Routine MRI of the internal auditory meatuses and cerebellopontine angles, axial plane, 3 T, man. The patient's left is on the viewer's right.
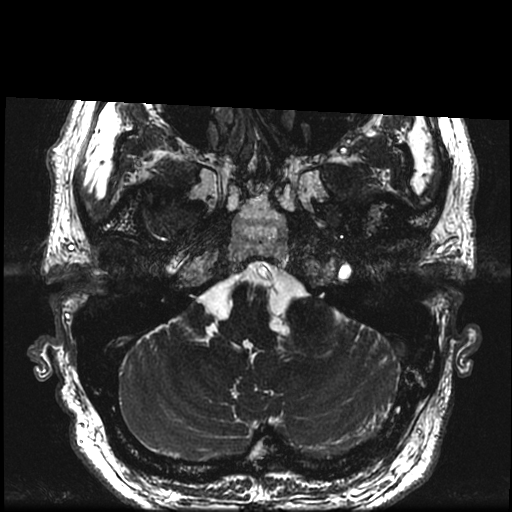
Slice 21 of 72, heavily T2-weighted 3D FIESTA (0.5 mm spacing, numbered from below).
FINDINGS:
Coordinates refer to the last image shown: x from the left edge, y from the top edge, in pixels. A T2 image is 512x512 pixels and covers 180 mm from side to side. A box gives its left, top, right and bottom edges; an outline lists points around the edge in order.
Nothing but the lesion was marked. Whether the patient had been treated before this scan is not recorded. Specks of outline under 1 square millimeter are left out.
Acoustic neuroma (vestibular schwannoma) on the left, outline (291 300), (286 310), (286 324), (290 330), (291 344), (299 355), (326 354), (337 335), (330 306), (316 297), (299 297). On this slice it is 23 mm along its longest axis and 19 mm across. Compared with the bright fluid it appears gray.
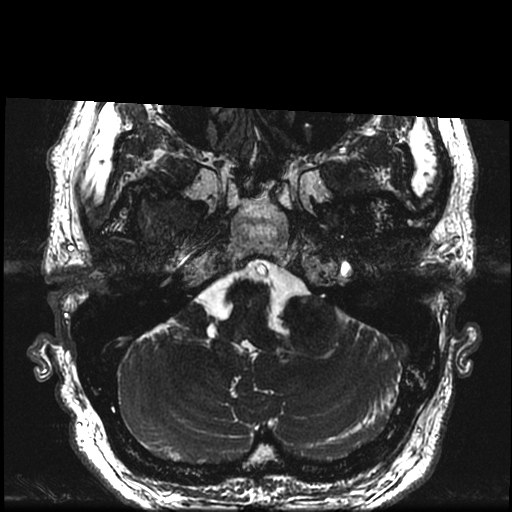
Slice 23 of 72, 1 mm higher.
The tumor on this image: outline (290 297), (281 312), (281 319), (290 333), (290 342), (295 351), (309 356), (325 355), (334 347), (338 339), (339 325), (335 308), (317 297), (310 296), (306 301), (300 297). On this slice it is 24 mm along its longest axis and 20 mm across. Its signal is lower than that of CSF on this sequence.
Summary:
These levels pass through the lower part of the tumor, which is 28 mm tall in all.